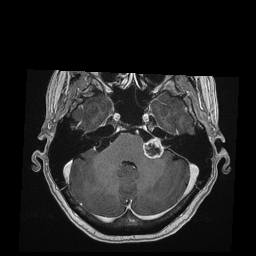
Routine MRI of the internal auditory meatuses and cerebellopontine angles, axial plane, 1.5 T, woman. The patient's left is on the viewer's right.
Post-gadolinium T1-weighted, slice 37 of 116 (counted upward, 1.5 mm apart).
FINDINGS:
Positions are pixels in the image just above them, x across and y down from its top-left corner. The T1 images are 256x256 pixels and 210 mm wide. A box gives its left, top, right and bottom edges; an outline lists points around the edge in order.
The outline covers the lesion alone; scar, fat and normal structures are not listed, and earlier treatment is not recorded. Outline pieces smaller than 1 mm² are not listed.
There is a left-sided vestibular schwannoma, box {"x1": 143, "y1": 137, "x2": 164, "y2": 159}. Longest in-plane diameter 20 mm, perpendicular width 18 mm. It is largely non-enhancing inside, a cystic-looking pattern.
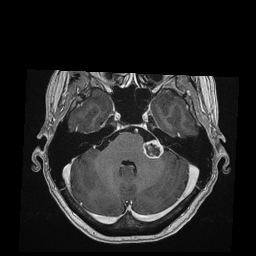
1.5 mm higher: slice 38/116.
Schwannoma, box {"x1": 143, "y1": 139, "x2": 164, "y2": 159}. Longest in-plane diameter 19 mm, perpendicular width 16 mm. Much of its interior does not enhance and looks cystic.
Summary:
These levels pass through the middle part of the tumor, which is 20 mm tall in all.